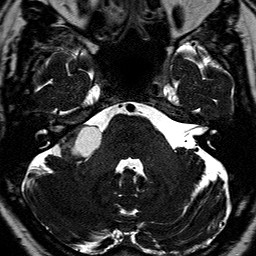
Axial 1.5 T MRI through the temporal bones and posterior fossa of a man; standard radiological display.
Heavily T2-weighted image, slice 22/40 from the bottom; slice spacing 0.7 mm.
Findings:
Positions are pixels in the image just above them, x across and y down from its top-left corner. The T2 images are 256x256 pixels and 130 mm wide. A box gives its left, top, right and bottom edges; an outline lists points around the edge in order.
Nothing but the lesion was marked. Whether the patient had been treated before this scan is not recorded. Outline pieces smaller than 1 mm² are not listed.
Right vestibular schwannoma: outline [97,126], [80,124], [61,139], [60,146], [62,156], [67,162], [74,164], [77,162], [86,162], [98,152], [102,145], [102,135]. On this slice it is 24 mm along its longest axis and 17 mm across.
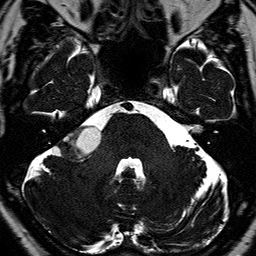
1.4 mm higher: slice 24/40.
Tumor: outline [100,129], [92,125], [77,127], [76,130], [68,133], [59,142], [58,146], [61,150], [61,154], [64,157], [69,158], [71,161], [82,162], [90,158], [102,144], [102,134]. On this slice it is 23 mm along its longest axis and 17 mm across.
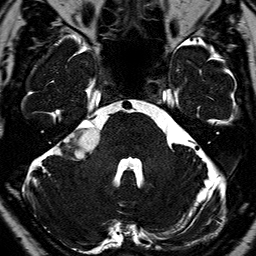
1.4 mm higher: slice 26/40.
Tumor: outline [98,129], [80,129], [72,132], [69,136], [67,136], [60,144], [60,149], [64,157], [72,159], [73,161], [80,161], [92,155], [100,144], [100,132]. On this slice it is 22 mm along its longest axis and 15 mm across.
IMPRESSION:
These levels pass through the upper part of the tumor, which is 24 mm tall in all.